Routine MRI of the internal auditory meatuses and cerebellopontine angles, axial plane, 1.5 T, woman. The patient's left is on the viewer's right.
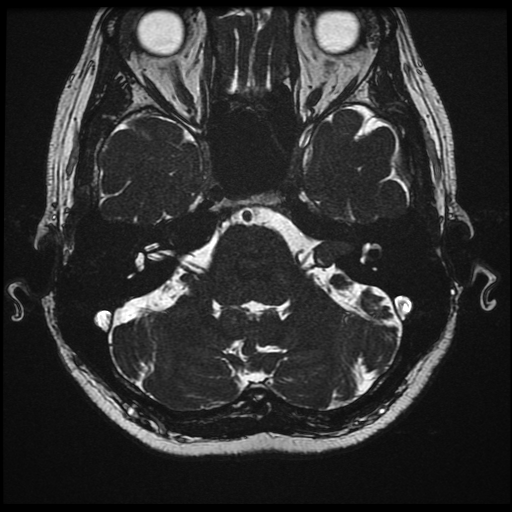
Slice 38 of 64, FIESTA (0.5 mm spacing, numbered from below).
FINDINGS:
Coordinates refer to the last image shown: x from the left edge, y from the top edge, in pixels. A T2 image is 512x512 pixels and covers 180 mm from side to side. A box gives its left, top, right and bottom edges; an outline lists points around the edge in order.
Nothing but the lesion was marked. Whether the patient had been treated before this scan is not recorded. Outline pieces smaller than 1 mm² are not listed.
There is a left-sided acoustic neuroma (vestibular schwannoma), outline [315, 266], [318, 266], [320, 268], [330, 267], [340, 258], [352, 253], [355, 249], [355, 245], [351, 244], [349, 241], [344, 240], [323, 241], [315, 247], [314, 252]. Longest in-plane diameter 16 mm, perpendicular width 9.2 mm. Its signal is lower than that of CSF on this sequence.
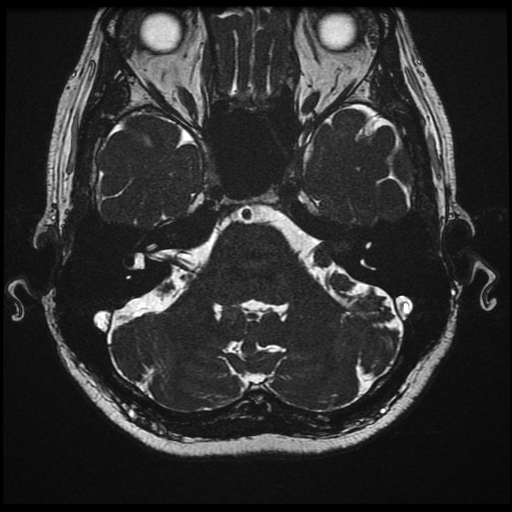
Slice 40 of 64, 1 mm higher.
The tumor on this image: outline [354, 241], [351, 239], [324, 240], [315, 247], [313, 260], [316, 263], [316, 265], [320, 268], [325, 268], [327, 266], [330, 266], [332, 258], [334, 256], [340, 255], [342, 253], [346, 253], [354, 247]. Longest in-plane diameter 16 mm, perpendicular width 9.1 mm.
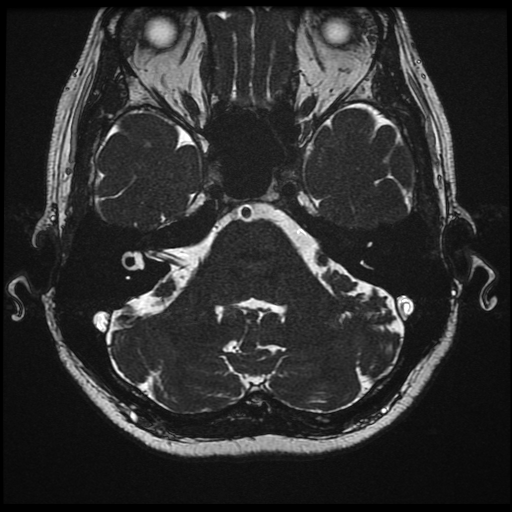
Slice 42 of 64, 1 mm higher.
The tumor on this image: box left=316, top=252, right=328, bottom=266. Longest in-plane diameter 5.4 mm, perpendicular width 4.3 mm.
Summary:
These levels pass through the upper part of the tumor, which is 7 mm tall in all.